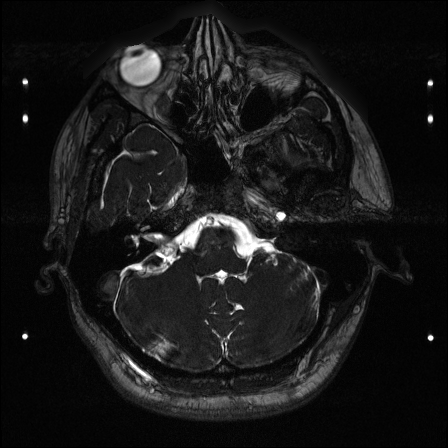
40-year-old male patient. Axial 3 T MRI through the skull base and posterior fossa, done to plan Gamma Knife treatment; right side of the patient on the left.
Heavily T2-weighted 3D CISS image, slice 24/80 from the bottom; slice spacing 1.5 mm.
Findings:
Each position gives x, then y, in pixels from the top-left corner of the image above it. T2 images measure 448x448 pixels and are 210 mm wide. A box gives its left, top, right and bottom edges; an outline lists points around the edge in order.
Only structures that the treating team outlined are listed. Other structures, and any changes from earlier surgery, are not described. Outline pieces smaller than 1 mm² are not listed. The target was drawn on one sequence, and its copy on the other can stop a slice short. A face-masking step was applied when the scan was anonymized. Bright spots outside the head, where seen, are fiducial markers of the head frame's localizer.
Right acoustic neuroma (vestibular schwannoma): outline (x=177, y=250), (x=171, y=255), (x=165, y=256), (x=159, y=252), (x=159, y=247), (x=153, y=241), (x=147, y=238), (x=154, y=234), (x=163, y=235), (x=174, y=241), (x=177, y=245). Longest in-plane diameter 15 mm, perpendicular width 8.8 mm.
Cochlea on the right, box x1=140, y1=225, x2=150, y2=231.
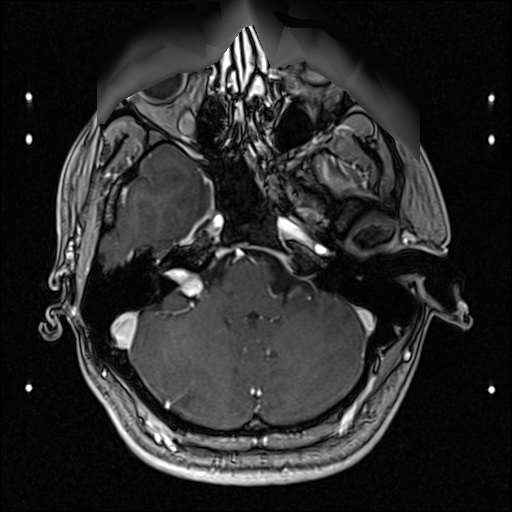
Nearly the same level, post-gadolinium T1-weighted, slice 30/120.
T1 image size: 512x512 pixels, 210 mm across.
The tumor on this image: outline (x=164, y=274), (x=166, y=272), (x=173, y=269), (x=184, y=270), (x=198, y=278), (x=202, y=283), (x=203, y=289), (x=196, y=295), (x=189, y=296), (x=181, y=290), (x=181, y=285). Longest in-plane diameter 17 mm, perpendicular width 9.4 mm. It enhances and is brighter than brain.
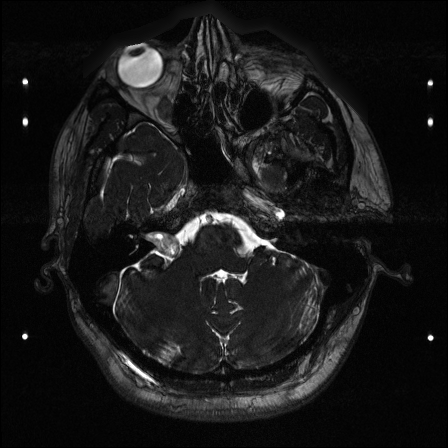
Slice 25 of 80, heavily T2-weighted 3D CISS.
The tumor on this image: outline (x=178, y=251), (x=176, y=255), (x=172, y=257), (x=163, y=255), (x=158, y=251), (x=156, y=246), (x=147, y=239), (x=147, y=235), (x=150, y=233), (x=155, y=231), (x=163, y=232), (x=173, y=235), (x=178, y=243). Longest in-plane diameter 16 mm, perpendicular width 10 mm.
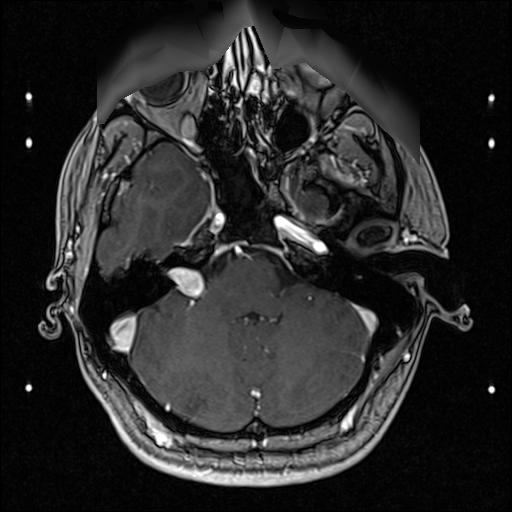
Nearly the same level, post-gadolinium T1-weighted, slice 31/120.
The tumor on this image: outline (x=168, y=272), (x=172, y=269), (x=178, y=268), (x=198, y=272), (x=203, y=280), (x=204, y=290), (x=201, y=294), (x=197, y=297), (x=186, y=294), (x=180, y=290), (x=178, y=284), (x=169, y=277). Longest in-plane diameter 16 mm, perpendicular width 10 mm. Enhancement is strong and mostly uniform.
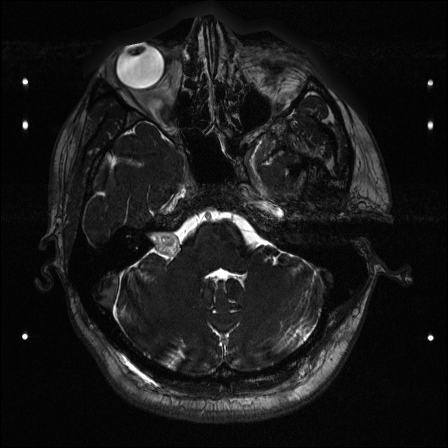
Slice 26 of 80, heavily T2-weighted 3D CISS.
The tumor on this image: outline (x=179, y=251), (x=175, y=255), (x=170, y=257), (x=158, y=253), (x=154, y=243), (x=150, y=236), (x=153, y=233), (x=157, y=231), (x=173, y=234), (x=178, y=240). Longest in-plane diameter 16 mm, perpendicular width 12 mm.
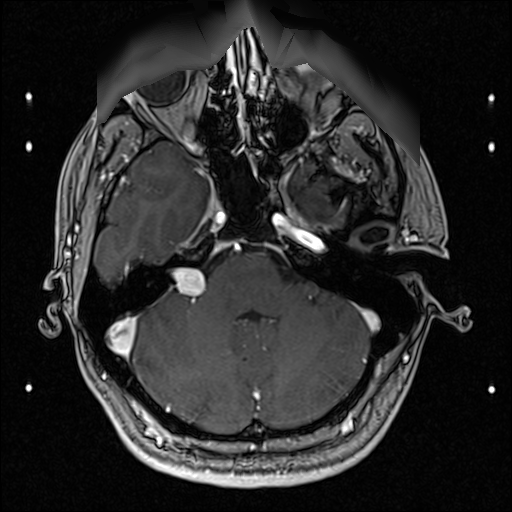
Nearly the same level, post-gadolinium T1-weighted, slice 32/120.
The tumor on this image: outline (x=173, y=271), (x=180, y=268), (x=199, y=270), (x=204, y=277), (x=205, y=290), (x=200, y=295), (x=195, y=297), (x=180, y=293), (x=177, y=288), (x=176, y=281), (x=172, y=274). Longest in-plane diameter 15 mm, perpendicular width 12 mm.
Impression:
Right acoustic neuroma (vestibular schwannoma), 17 x 9.4 mm at its widest on T1, 14 mm craniocaudally; volume 0.95 cm³.
The shortest distance from the tumor to the cochlea, over all slices, is 2.4 mm.